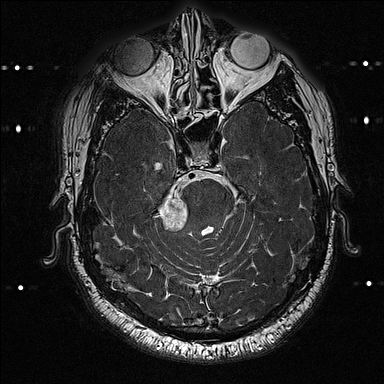
Axial MRI of the head at 1.5 T in a 51-year-old man, acquired for Gamma Knife radiosurgery planning. The patient's right is on the left of the image.
High-resolution T2-weighted, slice 27 of 40 (counted upward, 1.5 mm apart).
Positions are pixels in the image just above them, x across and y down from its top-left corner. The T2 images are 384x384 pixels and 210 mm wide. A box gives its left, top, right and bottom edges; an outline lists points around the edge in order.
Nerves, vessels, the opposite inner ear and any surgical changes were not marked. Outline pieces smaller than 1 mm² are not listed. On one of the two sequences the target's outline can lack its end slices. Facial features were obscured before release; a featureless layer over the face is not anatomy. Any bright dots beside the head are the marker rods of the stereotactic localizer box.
Vestibular schwannoma (acoustic neuroma) on the right, box {"left": 162, "top": 198, "right": 187, "bottom": 229}. It measures 17 x 13 mm on this slice (longest diameter and the width at right angles to it).
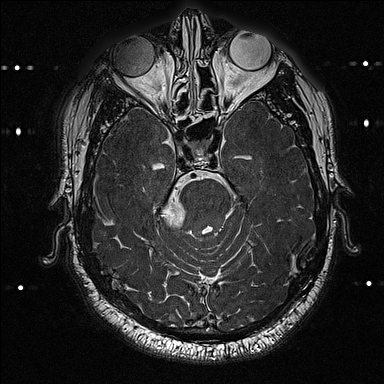
Slice 28 of 40, high-resolution T2-weighted.
Tumor: box {"left": 166, "top": 203, "right": 184, "bottom": 226}. It measures 13 x 10 mm on this slice (longest diameter and the width at right angles to it).
These levels pass through the upper part of a right vestibular schwannoma (acoustic neuroma) that spans 24 mm from bottom to top.